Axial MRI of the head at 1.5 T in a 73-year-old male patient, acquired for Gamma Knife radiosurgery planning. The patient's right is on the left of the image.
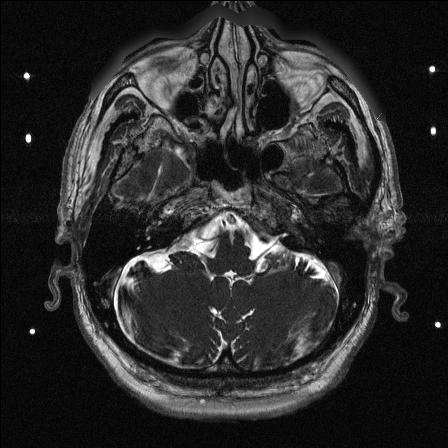
Heavily T2-weighted 3D CISS image, slice 23/80 from the bottom; slice spacing 1.5 mm.
Findings:
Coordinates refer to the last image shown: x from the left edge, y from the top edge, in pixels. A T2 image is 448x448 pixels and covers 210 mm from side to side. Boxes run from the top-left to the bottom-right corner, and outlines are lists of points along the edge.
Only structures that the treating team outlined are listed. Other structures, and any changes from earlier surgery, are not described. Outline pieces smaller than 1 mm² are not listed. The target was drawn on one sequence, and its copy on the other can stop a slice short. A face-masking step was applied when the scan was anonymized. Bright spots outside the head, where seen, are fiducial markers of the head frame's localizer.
On the patient's right side there is an acoustic neuroma (vestibular schwannoma): box {"left": 177, "top": 235, "right": 193, "bottom": 250}. Longest in-plane diameter 8 mm, perpendicular width 7 mm.
Summary:
This level passes through the lower part of a right acoustic neuroma (vestibular schwannoma) that spans 20 mm from bottom to top.